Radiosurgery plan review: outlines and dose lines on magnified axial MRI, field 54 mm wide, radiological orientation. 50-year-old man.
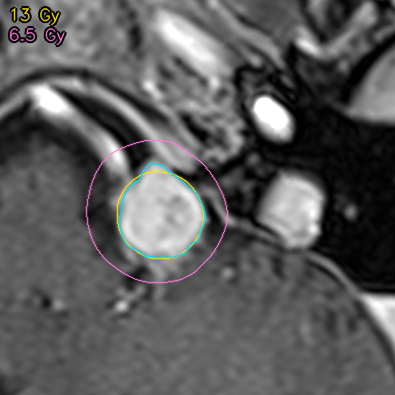
T1-weighted with contrast, lower part of the target.
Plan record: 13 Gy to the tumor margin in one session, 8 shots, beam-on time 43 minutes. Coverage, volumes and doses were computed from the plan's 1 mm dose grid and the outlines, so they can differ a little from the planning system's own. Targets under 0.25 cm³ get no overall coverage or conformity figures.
A left vestibular schwannoma (acoustic neuroma) is outlined in cyan. The prescription dose of 13 Gy is drawn in yellow and the 6.5 Gy isodose in pink. On this slice about 96% of the target is inside the prescription isodose.
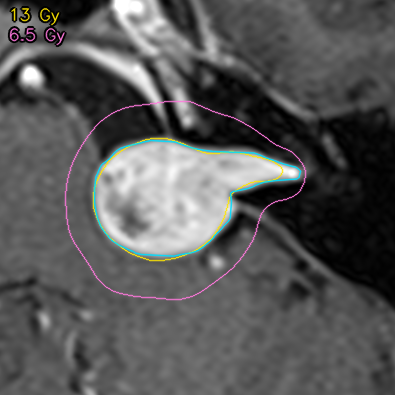
T1-weighted with contrast, largest cross-section of the target.
On this slice about 96% of the target is inside the prescription isodose.
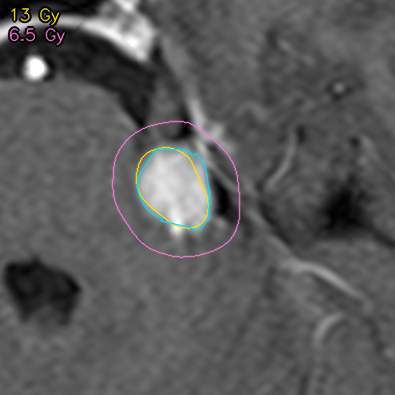
T1-weighted with contrast, upper part of the target.
On this slice about 88% of the target is inside the prescription isodose.
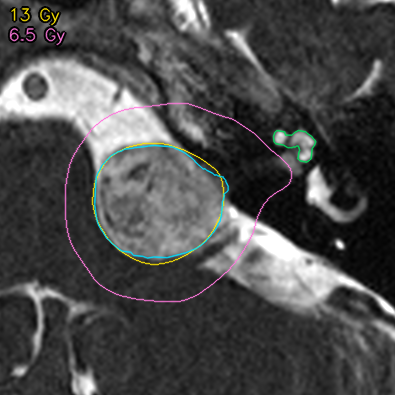
Thin-slice T2-weighted CISS, level of the cochlea.
Green: the left cochlea. Here practically all of the target lies within the prescription isodose. The cochlea lies outside the 6.5 Gy line on this slice.
The 13 Gy line is the 47% isodose (maximum about 28 Gy). It encloses 3.2 cm³ and covers about 96% of the 3.2 cm³ target, with selectivity near 0.93, a Paddick index near 0.89 and a gradient index near 2.7.
Over all its slices, the cochlea receives a mean dose of about 3.5 Gy and a maximum of about 6 Gy.